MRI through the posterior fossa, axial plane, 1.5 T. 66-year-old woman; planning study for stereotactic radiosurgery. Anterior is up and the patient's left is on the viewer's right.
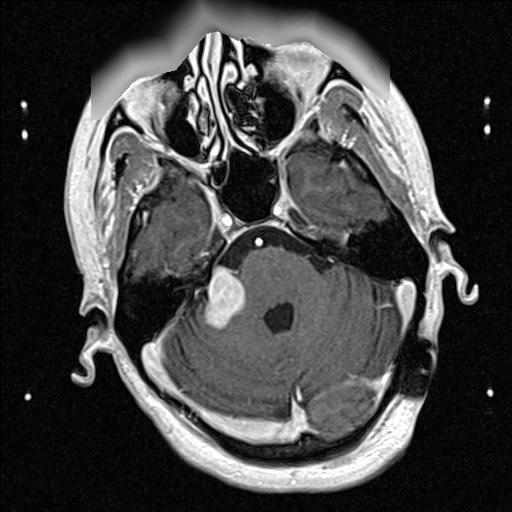
Contrast-enhanced T1-weighted, slice 35 of 120 (counted upward, 1.5 mm apart).
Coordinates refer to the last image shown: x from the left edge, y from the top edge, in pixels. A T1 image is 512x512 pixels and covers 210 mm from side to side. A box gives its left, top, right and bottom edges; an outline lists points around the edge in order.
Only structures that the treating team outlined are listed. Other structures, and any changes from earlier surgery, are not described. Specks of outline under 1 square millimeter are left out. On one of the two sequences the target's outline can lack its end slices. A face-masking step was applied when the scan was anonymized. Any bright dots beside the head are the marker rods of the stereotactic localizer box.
There is a right-sided vestibular schwannoma, outline (213,326), (207,324), (204,317), (213,271), (223,267), (232,272), (244,286), (245,307), (238,314), (232,317), (226,327). On this slice it is 25 mm along its longest axis and 17 mm across. Enhancement is strong and mostly uniform.
This level passes through the upper part of a right vestibular schwannoma that spans 21 mm from bottom to top.